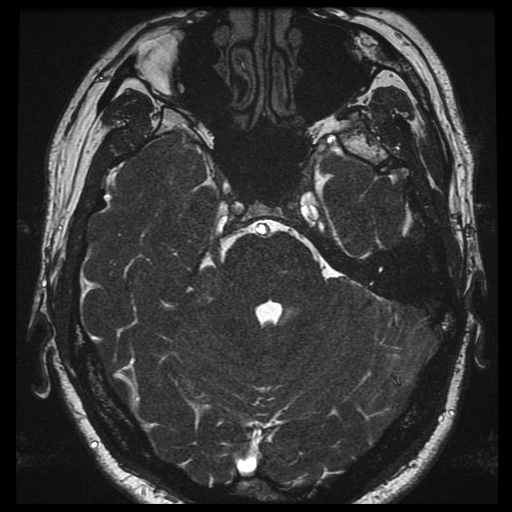
Axial 1.5 T MRI through the temporal bones and posterior fossa of a male patient; standard radiological display.
FIESTA image, slice 49/64 from the bottom; slice spacing 0.5 mm.
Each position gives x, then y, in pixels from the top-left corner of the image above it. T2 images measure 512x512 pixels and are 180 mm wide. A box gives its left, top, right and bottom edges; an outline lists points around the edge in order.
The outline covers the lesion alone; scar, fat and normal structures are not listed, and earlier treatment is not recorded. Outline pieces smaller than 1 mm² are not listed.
Acoustic neuroma (vestibular schwannoma) on the right, outline [205, 266], [201, 270], [201, 273], [199, 274], [199, 276], [197, 277], [196, 289], [197, 289], [197, 291], [199, 291], [203, 295], [212, 295], [216, 289], [216, 269], [213, 266]. On this slice it is 11 mm along its longest axis and 7.6 mm across. Compared with the bright fluid it appears gray.
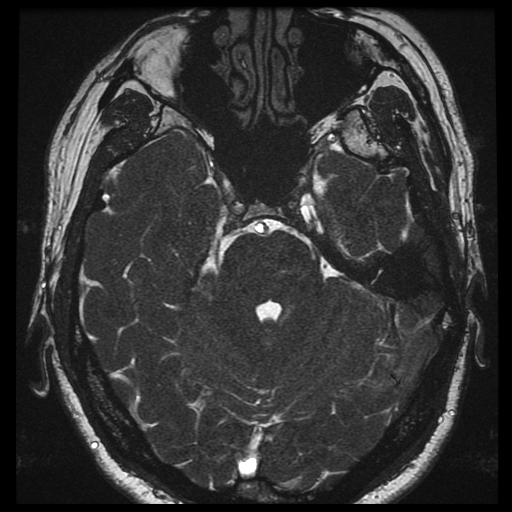
Slice 51 of 64.
The tumor on this image: outline [209, 267], [205, 271], [203, 271], [201, 283], [202, 283], [203, 289], [206, 289], [208, 291], [213, 291], [214, 286], [215, 286], [215, 275], [214, 275], [215, 270], [214, 270], [214, 268]. On this slice it is 8.5 mm along its longest axis and 5.5 mm across.
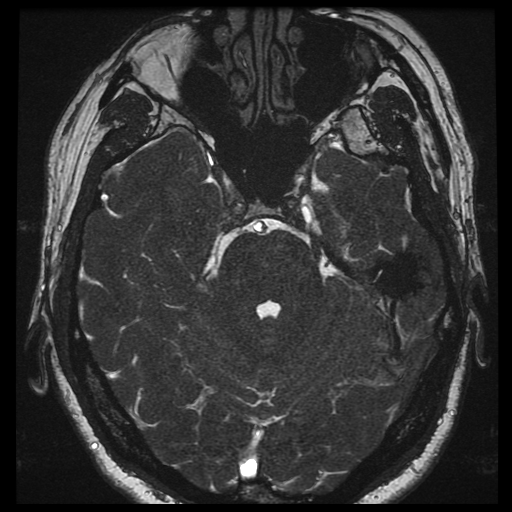
Slice 53 of 64.
The tumor on this image: box left=207, top=275, right=219, bottom=292. On this slice it is 6.1 mm along its longest axis and 4.3 mm across.
These levels pass through the upper part of the tumor, which is 20 mm tall in all.